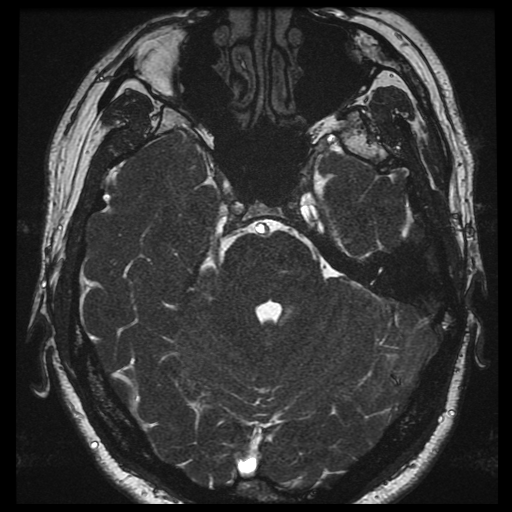
Routine clinical MRI of the inner ear region (axial, 1.5 T), man; right side of the patient on the left.
Heavily T2-weighted 3D FIESTA, slice 50 of 64 (counted upward, 0.5 mm apart).
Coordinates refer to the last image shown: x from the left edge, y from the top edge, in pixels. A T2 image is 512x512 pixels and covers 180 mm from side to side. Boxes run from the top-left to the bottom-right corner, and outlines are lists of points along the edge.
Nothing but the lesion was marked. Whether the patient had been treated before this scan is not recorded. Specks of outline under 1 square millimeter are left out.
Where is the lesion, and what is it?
There is a right-sided vestibular schwannoma, outline (202,267), (200,268), (197,274), (197,282), (199,284), (199,289), (201,289), (203,293), (205,293), (206,295), (210,295), (215,290), (213,284), (214,284), (214,278), (217,275), (217,271), (212,267). Longest in-plane diameter 10 mm, perpendicular width 7.8 mm. Compared with the bright fluid it appears gray.
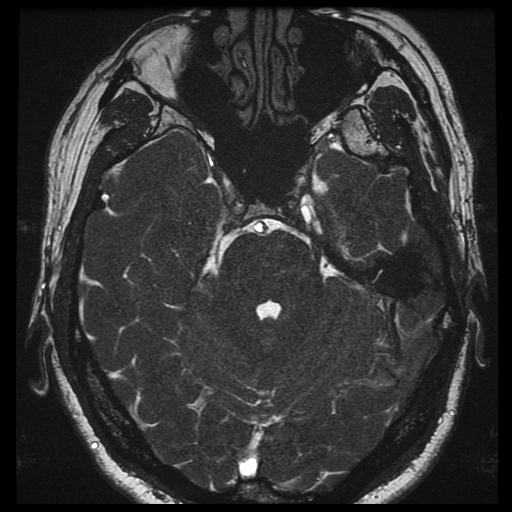
Slice 52 of 64.
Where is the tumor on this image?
Schwannoma, outline (209,275), (205,279), (202,280), (202,284), (205,287), (206,293), (214,294), (217,291), (217,278), (214,275). Longest in-plane diameter 7 mm, perpendicular width 6.1 mm.
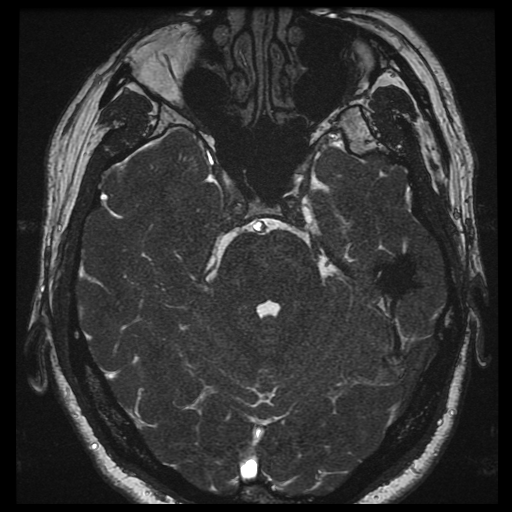
Slice 54 of 64.
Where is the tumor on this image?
Schwannoma, box (x1=208 y1=275 x2=222 y2=290). Longest in-plane diameter 6.2 mm, perpendicular width 4.3 mm. This is the highest slice with a tumor outline.
These levels pass through the upper part of the tumor, which is 20 mm tall in all.